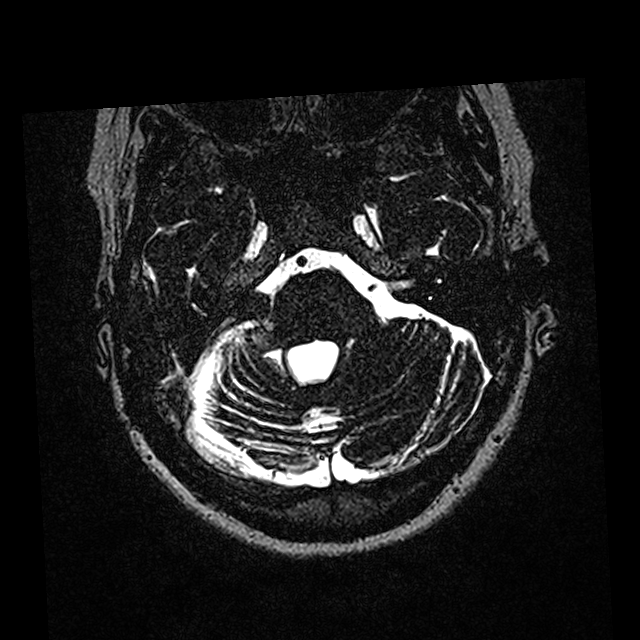
Routine MRI of the internal auditory meatuses and cerebellopontine angles, axial plane, 1.5 T, woman. The patient's left is on the viewer's right.
T2-weighted 3D SPACE, slice 41 of 72 (counted upward, 0.6 mm apart).
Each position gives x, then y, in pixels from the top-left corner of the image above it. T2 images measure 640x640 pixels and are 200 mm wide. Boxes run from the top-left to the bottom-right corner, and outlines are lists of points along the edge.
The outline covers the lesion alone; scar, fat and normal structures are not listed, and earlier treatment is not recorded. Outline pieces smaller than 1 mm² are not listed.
Right acoustic neuroma (vestibular schwannoma): box {"x1": 237, "y1": 293, "x2": 269, "y2": 319}. Longest in-plane diameter 11 mm, perpendicular width 10 mm. It is darker than the cerebrospinal fluid.
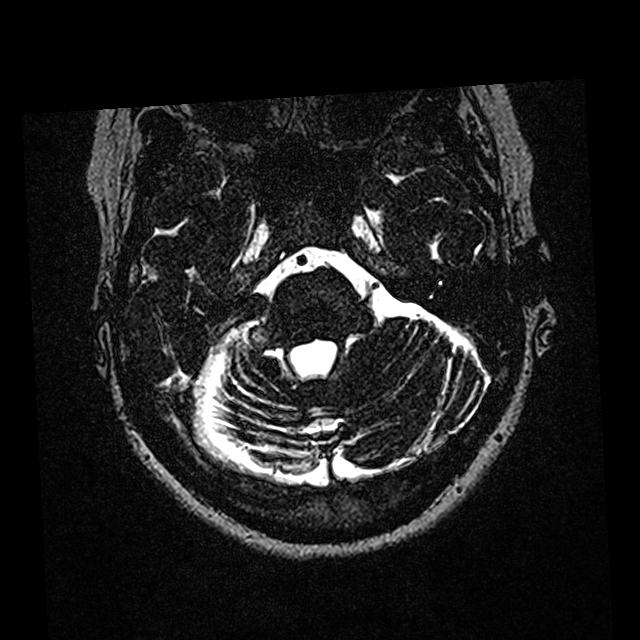
Slice 43 of 72, 1.2 mm higher.
Schwannoma, box {"x1": 244, "y1": 294, "x2": 268, "y2": 319}. Longest in-plane diameter 9.3 mm, perpendicular width 7.6 mm.
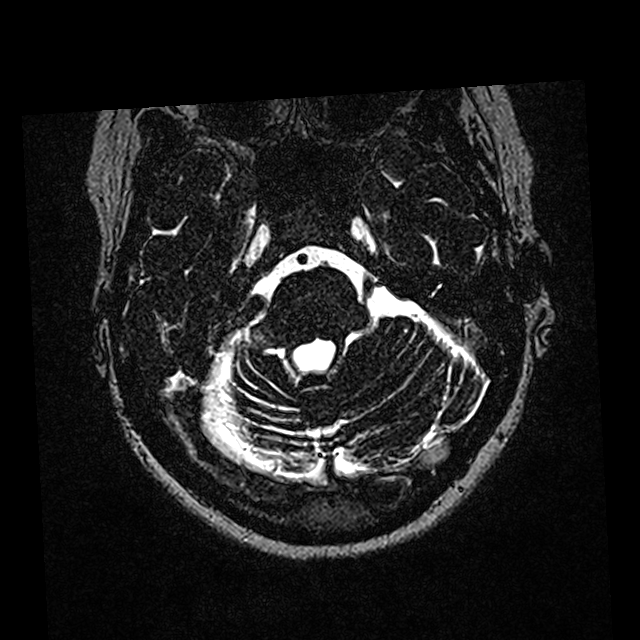
Slice 45 of 72, 1.2 mm higher.
Schwannoma, outline (263 298), (261 298), (259 295), (252 296), (247 306), (236 315), (236 317), (234 318), (234 323), (237 326), (246 326), (249 323), (249 321), (255 318), (265 306), (265 301). Longest in-plane diameter 12 mm, perpendicular width 6.1 mm.
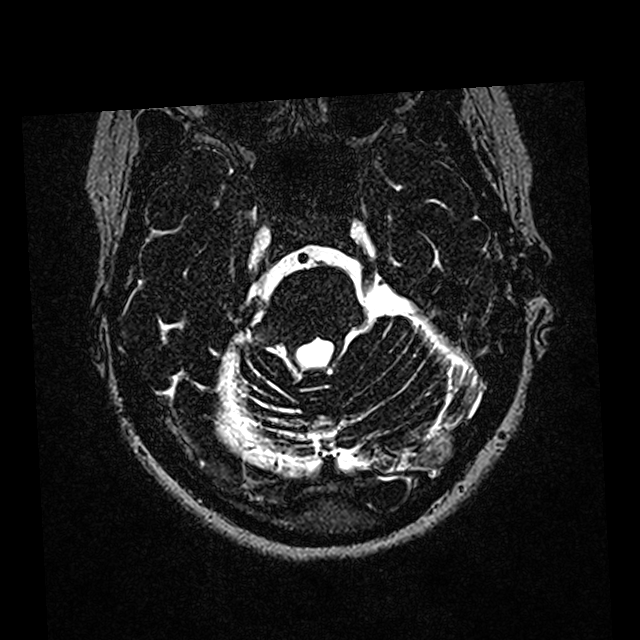
Slice 47 of 72, 1.2 mm higher.
Schwannoma, outline (260 296), (254 296), (250 305), (240 312), (240 319), (238 321), (238 326), (241 329), (245 329), (251 322), (252 316), (254 316), (258 311), (263 310), (266 307), (266 303), (261 299). Longest in-plane diameter 12 mm, perpendicular width 6.2 mm.
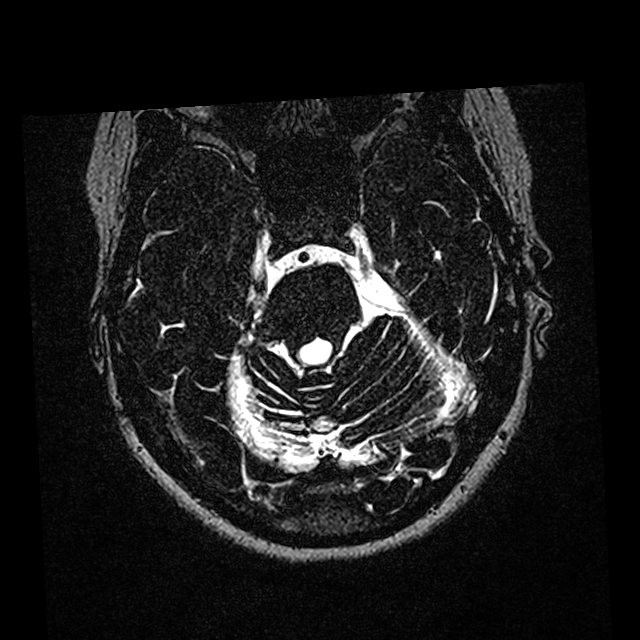
Slice 49 of 72, 1.2 mm higher.
Schwannoma, box {"x1": 244, "y1": 303, "x2": 256, "y2": 333}. Longest in-plane diameter 9.8 mm, perpendicular width 3.3 mm. This is the highest slice with a tumor outline.
These levels pass through the upper part of a right acoustic neuroma (vestibular schwannoma) that spans 19 mm from bottom to top.